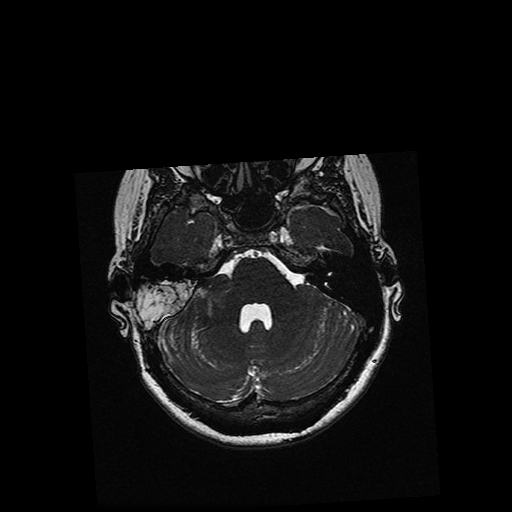
Axial MRI of the internal auditory canals at 1.5 T in a woman, from routine clinical care. The patient's right is on the left of the image.
Slice 81 of 164, heavily T2-weighted 3D FIESTA (0.4 mm spacing, numbered from below).
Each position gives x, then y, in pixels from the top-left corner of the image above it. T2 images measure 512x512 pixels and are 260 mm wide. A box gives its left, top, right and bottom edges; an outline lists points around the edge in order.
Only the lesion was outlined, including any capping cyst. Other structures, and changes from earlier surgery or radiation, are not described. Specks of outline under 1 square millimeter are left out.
Right vestibular schwannoma: box (x1=203 y1=274 x2=234 y2=292). On this slice it is 16 mm along its longest axis and 10 mm across. Its signal is lower than that of CSF on this sequence.
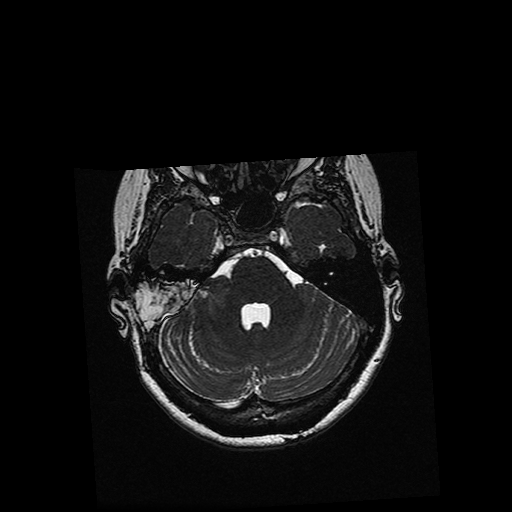
Slice 84 of 164.
Schwannoma, box (x1=205 y1=275 x2=233 y2=291). On this slice it is 15 mm along its longest axis and 9.8 mm across. It is darker than the cerebrospinal fluid.
Largest axial size 16 x 10 mm, craniocaudal extent 15 mm, volume 1.0 cm³ (from the T2 outlines on all slices).